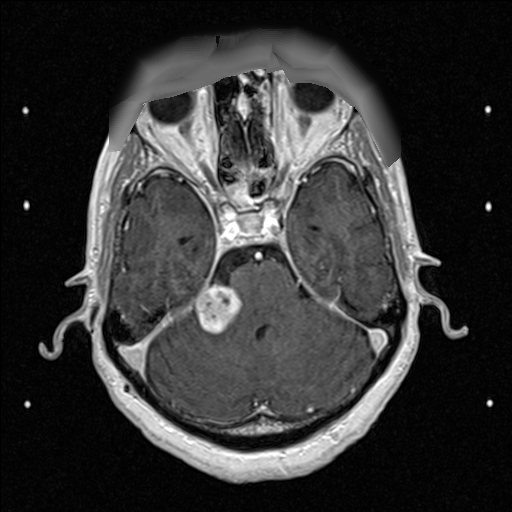
Stereotactic planning MRI (1.5 T), axial, 75-year-old female patient. Standard radiological display.
Post-gadolinium T1-weighted image, slice 47/120 from the bottom; slice spacing 1.5 mm.
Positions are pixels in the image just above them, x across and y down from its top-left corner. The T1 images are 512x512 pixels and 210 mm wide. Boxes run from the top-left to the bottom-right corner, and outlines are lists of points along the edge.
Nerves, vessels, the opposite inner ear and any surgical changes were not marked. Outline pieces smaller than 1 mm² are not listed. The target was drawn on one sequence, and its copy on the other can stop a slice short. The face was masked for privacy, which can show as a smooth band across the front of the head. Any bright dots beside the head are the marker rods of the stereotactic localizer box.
On the patient's right side there is an acoustic neuroma (vestibular schwannoma): outline (219 285), (235 290), (243 304), (233 321), (223 332), (218 334), (210 333), (202 328), (195 306), (197 299), (201 293). Longest in-plane diameter 21 mm, perpendicular width 18 mm. It is bright after contrast.
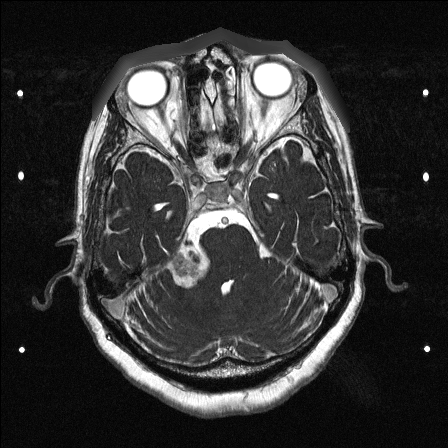
Nearly the same level, CISS, slice 36/80.
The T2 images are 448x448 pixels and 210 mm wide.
Tumor: outline (211 262), (202 278), (193 287), (189 289), (182 288), (175 283), (168 264), (170 258), (174 253), (189 245), (204 250). Longest in-plane diameter 21 mm, perpendicular width 18 mm.
This level passes through the upper part of a right acoustic neuroma (vestibular schwannoma) that spans 22 mm from bottom to top.